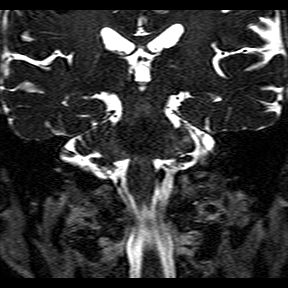
Coronal 1.5 T MRI through the temporal bones and posterior fossa of a woman; standard radiological display. The slices are somewhat oblique; heights and depths follow the stack.
T2-weighted 3D DRIVE, slice 36 of 45 (counted from the front, 0.7 mm apart).
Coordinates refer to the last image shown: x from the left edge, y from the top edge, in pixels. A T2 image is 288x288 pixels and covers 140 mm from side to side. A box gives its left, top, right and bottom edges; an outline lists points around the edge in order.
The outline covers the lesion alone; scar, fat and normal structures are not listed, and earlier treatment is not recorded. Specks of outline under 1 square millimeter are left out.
On the patient's left side there is a vestibular schwannoma (acoustic neuroma): outline [170, 133], [173, 134], [176, 138], [176, 142], [172, 143], [171, 146], [178, 147], [182, 151], [187, 152], [193, 151], [194, 144], [192, 142], [191, 137], [189, 137], [187, 131], [184, 131], [184, 129], [176, 129], [175, 131], [172, 131]. Longest in-plane diameter 14 mm, perpendicular width 10 mm. It is darker than the cerebrospinal fluid.
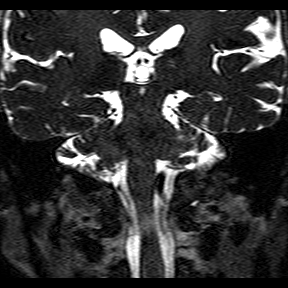
1.4 mm further back: slice 38/45.
Schwannoma, 2 parts, outline [174, 146], [178, 146], [180, 148], [183, 148], [183, 149], [188, 149], [189, 147], [192, 146], [192, 144], [190, 144], [190, 142], [188, 142], [189, 137], [180, 137], [181, 142], [177, 142]; box left=177, top=132, right=182, bottom=134.
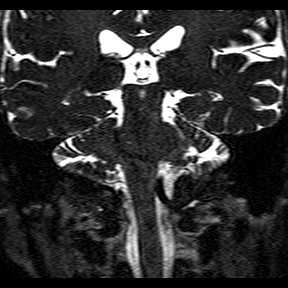
1.4 mm further back: slice 40/45.
Schwannoma, box left=180, top=144, right=187, bottom=145. Longest in-plane diameter 3.4 mm, perpendicular width 0.8 mm. This slice clips the back edge of the tumor.
These levels pass through the back part of the tumor, which measures 17 mm from front to back in all.